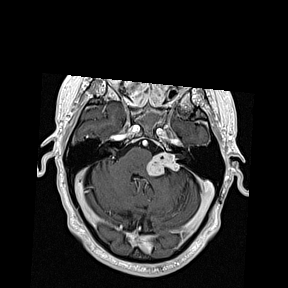
Routine clinical MRI of the inner ear region (axial, 1.5 T), man; right side of the patient on the left.
Slice 37 of 120, post-gadolinium T1-weighted (1.5 mm spacing, numbered from below).
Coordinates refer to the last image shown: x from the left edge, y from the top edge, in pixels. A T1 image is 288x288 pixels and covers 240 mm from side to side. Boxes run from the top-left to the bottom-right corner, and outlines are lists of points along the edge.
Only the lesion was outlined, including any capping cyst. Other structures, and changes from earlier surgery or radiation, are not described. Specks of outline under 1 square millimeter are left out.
Vestibular schwannoma (acoustic neuroma) on the left, box {"left": 146, "top": 152, "right": 180, "bottom": 177}. On this slice it is 28 mm along its longest axis and 22 mm across. It is bright after contrast.
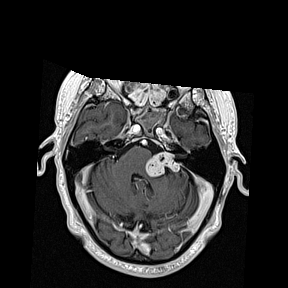
Slice 38 of 120.
Tumor: box {"left": 145, "top": 152, "right": 180, "bottom": 177}. On this slice it is 30 mm along its longest axis and 23 mm across.
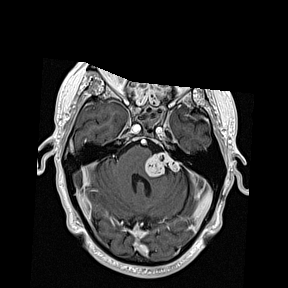
Slice 39 of 120.
Tumor: box {"left": 145, "top": 152, "right": 181, "bottom": 178}. On this slice it is 30 mm along its longest axis and 23 mm across. It enhances and is brighter than brain.
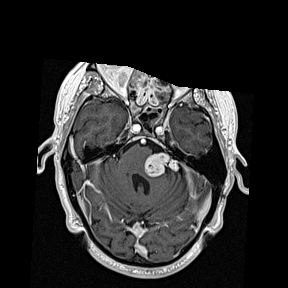
Slice 40 of 120.
Tumor: box {"left": 144, "top": 152, "right": 179, "bottom": 178}. On this slice it is 30 mm along its longest axis and 23 mm across. It is bright after contrast.
The tumor is at its widest on slice 39: 30 x 23 mm. Over all slices it is 30 mm tall, with a volume of 7.2 cm³.